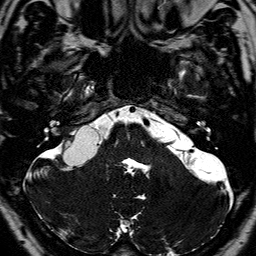
Axial 1.5 T MRI through the temporal bones and posterior fossa of a man; standard radiological display.
Heavily T2-weighted image, slice 15/40 from the bottom; slice spacing 0.7 mm.
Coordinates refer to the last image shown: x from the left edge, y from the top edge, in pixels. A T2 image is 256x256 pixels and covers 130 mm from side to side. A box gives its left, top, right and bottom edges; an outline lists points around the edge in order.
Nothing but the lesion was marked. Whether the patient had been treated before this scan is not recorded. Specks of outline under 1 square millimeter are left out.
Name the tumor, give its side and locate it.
There is a right-sided acoustic neuroma (vestibular schwannoma), outline (91 126), (84 125), (78 128), (66 127), (63 129), (63 132), (67 133), (67 139), (63 145), (62 158), (63 161), (70 167), (84 167), (101 146), (100 133). Longest in-plane diameter 24 mm, perpendicular width 22 mm.
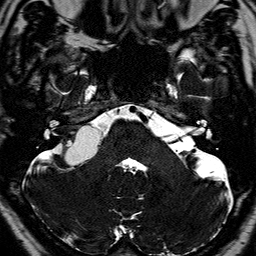
Slice 17 of 40.
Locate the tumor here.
Schwannoma, outline (98 127), (86 123), (79 125), (63 125), (55 129), (55 133), (62 136), (62 154), (67 164), (76 166), (93 158), (99 150), (102 141), (102 132). Longest in-plane diameter 25 mm, perpendicular width 24 mm.
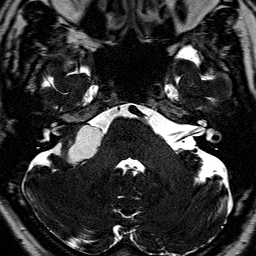
Slice 19 of 40.
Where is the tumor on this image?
Schwannoma, outline (56 130), (61 134), (62 148), (60 153), (67 162), (74 165), (83 165), (98 154), (104 140), (104 134), (100 128), (90 124), (68 124). Longest in-plane diameter 25 mm, perpendicular width 22 mm.
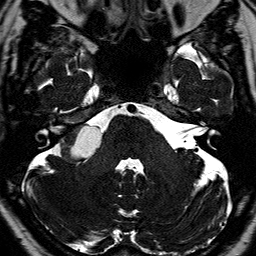
Slice 21 of 40.
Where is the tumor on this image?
Schwannoma, outline (100 127), (89 126), (84 123), (68 133), (61 139), (60 142), (62 158), (72 163), (84 163), (93 157), (102 144), (102 132). Longest in-plane diameter 25 mm, perpendicular width 17 mm.
These levels pass through the middle part of the tumor, which is 24 mm tall in all.